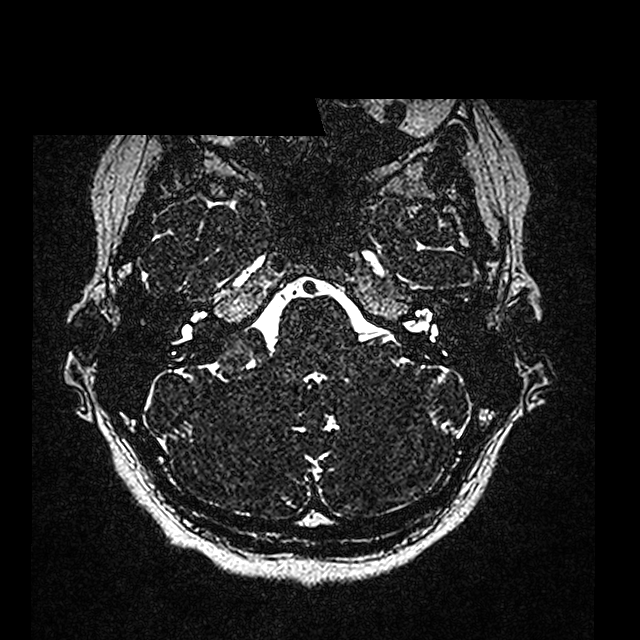
Routine MRI of the internal auditory meatuses and cerebellopontine angles, axial plane, 1.5 T, female patient. The patient's left is on the viewer's right. The plane is angled, so extents across slices are measured along the stack.
Heavily T2-weighted image, slice 34/72 from the bottom; slice spacing 0.6 mm.
FINDINGS:
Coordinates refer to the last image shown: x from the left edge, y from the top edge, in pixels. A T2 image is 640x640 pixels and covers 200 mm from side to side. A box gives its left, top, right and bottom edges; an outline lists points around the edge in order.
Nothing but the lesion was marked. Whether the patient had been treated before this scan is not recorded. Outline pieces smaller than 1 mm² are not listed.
There is a right-sided vestibular schwannoma, box {"left": 217, "top": 328, "right": 269, "bottom": 376}. Longest in-plane diameter 18 mm, perpendicular width 16 mm. Compared with the bright fluid it appears gray.
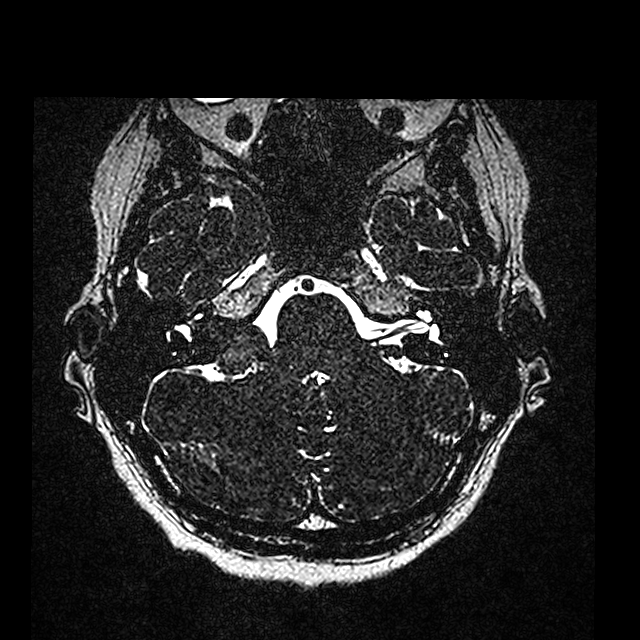
Slice 36 of 72.
The tumor on this image: box {"left": 194, "top": 320, "right": 270, "bottom": 375}. Longest in-plane diameter 26 mm, perpendicular width 18 mm. Its signal is lower than that of CSF on this sequence.
Impression:
These levels pass through the lower part of the tumor, which is 17 mm tall in all.